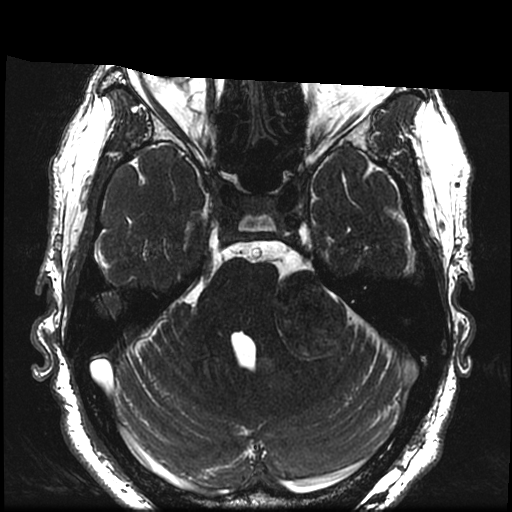
Axial 3 T MRI through the temporal bones and posterior fossa of a man; standard radiological display.
Slice 51 of 72, high-resolution T2-weighted (FIESTA) (0.5 mm spacing, numbered from below).
Findings:
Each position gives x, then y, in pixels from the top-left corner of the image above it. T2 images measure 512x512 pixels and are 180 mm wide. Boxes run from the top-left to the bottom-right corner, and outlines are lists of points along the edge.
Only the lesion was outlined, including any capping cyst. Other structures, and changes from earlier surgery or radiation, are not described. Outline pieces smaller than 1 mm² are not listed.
Left vestibular schwannoma: box x1=275, y1=269, x2=347, y2=361. On this slice it is 33 mm along its longest axis and 25 mm across. It is darker than the cerebrospinal fluid.
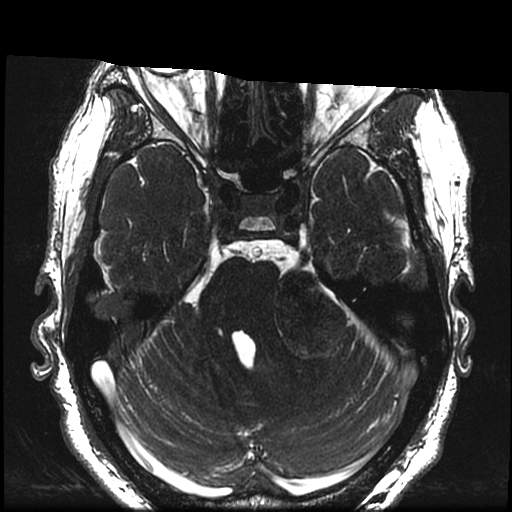
1 mm higher: slice 53/72.
Tumor: box x1=276, y1=271, x2=347, y2=359. On this slice it is 33 mm along its longest axis and 25 mm across. Its signal is lower than that of CSF on this sequence.
Impression:
These levels pass through the upper part of the tumor, which is 28 mm tall in all.